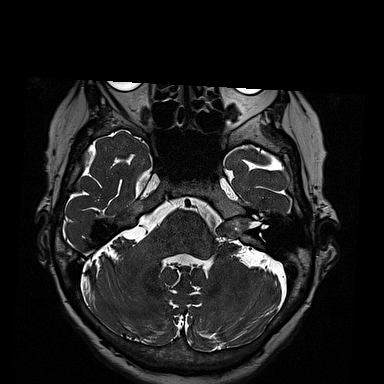
Routine clinical MRI of the inner ear region (axial, 3 T), female patient; right side of the patient on the left.
Heavily T2-weighted image, slice 33/60 from the bottom; slice spacing 0.5 mm.
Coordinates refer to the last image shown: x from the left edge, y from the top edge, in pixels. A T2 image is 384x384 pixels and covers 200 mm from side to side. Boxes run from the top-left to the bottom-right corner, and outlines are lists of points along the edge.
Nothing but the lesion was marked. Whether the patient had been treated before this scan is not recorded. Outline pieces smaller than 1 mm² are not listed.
On the patient's left side there is a vestibular schwannoma (acoustic neuroma): box (x1=216 y1=217 x2=250 y2=239). It measures 19 x 11 mm on this slice (longest diameter and the width at right angles to it). Compared with the bright fluid it appears gray.
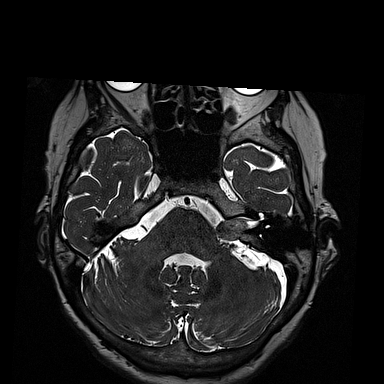
Slice 35 of 60, 1 mm higher.
Tumor: box (x1=216 y1=218 x2=247 y2=241). It measures 16 x 12 mm on this slice (longest diameter and the width at right angles to it).
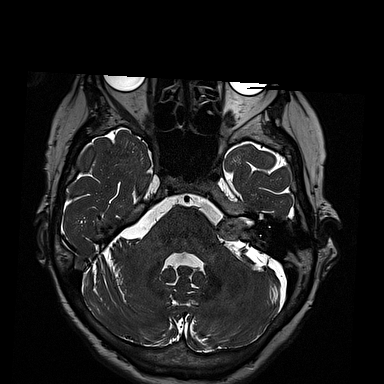
Slice 37 of 60, 1 mm higher.
Tumor: box (x1=217 y1=218 x2=248 y2=240). It measures 17 x 12 mm on this slice (longest diameter and the width at right angles to it). It is darker than the cerebrospinal fluid.
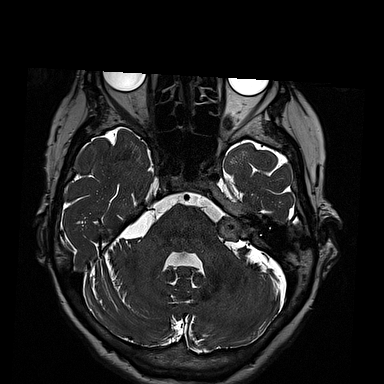
Slice 39 of 60, 1 mm higher.
Tumor: box (x1=216 y1=216 x2=243 y2=242). It measures 16 x 14 mm on this slice (longest diameter and the width at right angles to it). It is darker than the cerebrospinal fluid.
Largest axial size 19 x 11 mm, craniocaudal extent 14 mm, volume 1.2 cm³ (from the T2 outlines on all slices).